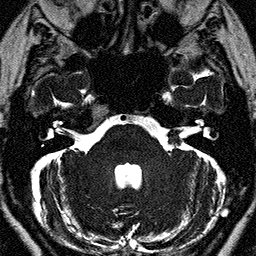
Routine MRI of the internal auditory meatuses and cerebellopontine angles, axial plane, 1 T, female patient. The patient's left is on the viewer's right.
T2-weighted image, slice 13/30 from the bottom; slice spacing 0.7 mm.
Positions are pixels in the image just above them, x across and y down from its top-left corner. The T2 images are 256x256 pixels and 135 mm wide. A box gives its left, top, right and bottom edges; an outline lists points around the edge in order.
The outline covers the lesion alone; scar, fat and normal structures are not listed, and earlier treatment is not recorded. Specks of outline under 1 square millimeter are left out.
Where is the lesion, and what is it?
On the patient's left side there is a vestibular schwannoma: box left=168, top=129, right=180, bottom=144. It measures 9.2 x 8 mm on this slice (longest diameter and the width at right angles to it). Its signal is lower than that of CSF on this sequence.
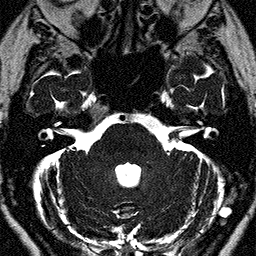
Slice 15 of 30.
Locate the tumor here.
Schwannoma, box left=168, top=131, right=179, bottom=139. It measures 6.5 x 5.9 mm on this slice (longest diameter and the width at right angles to it).
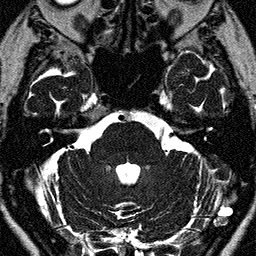
Slice 17 of 30.
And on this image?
Schwannoma, box left=169, top=132, right=174, bottom=138. It measures 3.7 x 3 mm on this slice (longest diameter and the width at right angles to it).
These levels pass through the upper part of the tumor, which is 9.1 mm tall in all.